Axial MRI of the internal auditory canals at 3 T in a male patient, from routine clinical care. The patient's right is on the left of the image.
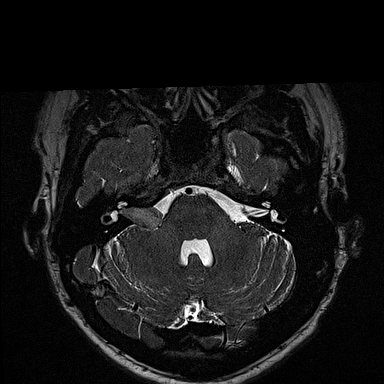
T2-weighted 3D SPACE, slice 34 of 72 (counted upward, 0.5 mm apart).
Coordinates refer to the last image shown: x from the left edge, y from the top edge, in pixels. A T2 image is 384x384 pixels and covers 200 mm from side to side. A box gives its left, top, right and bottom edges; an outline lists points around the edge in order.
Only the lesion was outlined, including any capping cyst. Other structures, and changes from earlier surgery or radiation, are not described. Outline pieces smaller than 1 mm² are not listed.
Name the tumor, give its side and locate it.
On the patient's right side there is a vestibular schwannoma (acoustic neuroma): box left=122, top=207, right=163, bottom=229. On this slice it is 22 mm along its longest axis and 12 mm across. It is darker than the cerebrospinal fluid.
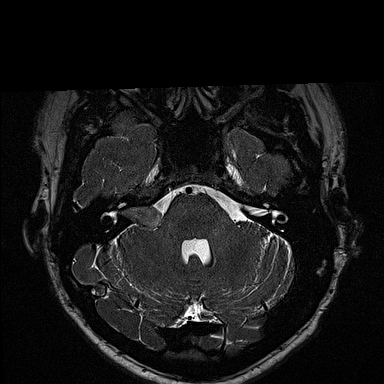
Slice 36 of 72.
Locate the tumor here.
Tumor: box left=120, top=205, right=162, bottom=229. On this slice it is 22 mm along its longest axis and 12 mm across.
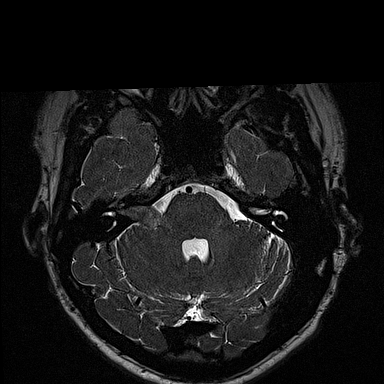
Slice 38 of 72.
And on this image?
Tumor: box left=117, top=205, right=163, bottom=229. On this slice it is 24 mm along its longest axis and 12 mm across. Compared with the bright fluid it appears gray.
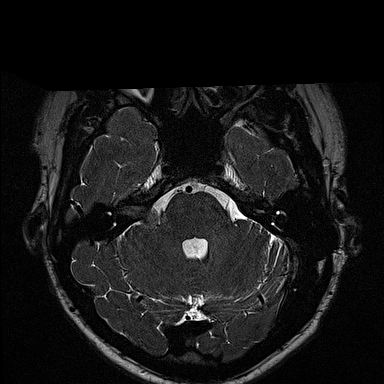
Slice 40 of 72.
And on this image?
Tumor: outline [117, 210], [117, 213], [119, 215], [140, 219], [143, 223], [147, 224], [149, 228], [152, 228], [157, 221], [157, 212], [152, 212], [144, 207], [124, 206], [123, 208], [119, 208]. On this slice it is 22 mm along its longest axis and 9.8 mm across.
Right vestibular schwannoma (acoustic neuroma), 24 x 12 mm at its widest on T2, 12 mm craniocaudally; volume 1.3 cm³.